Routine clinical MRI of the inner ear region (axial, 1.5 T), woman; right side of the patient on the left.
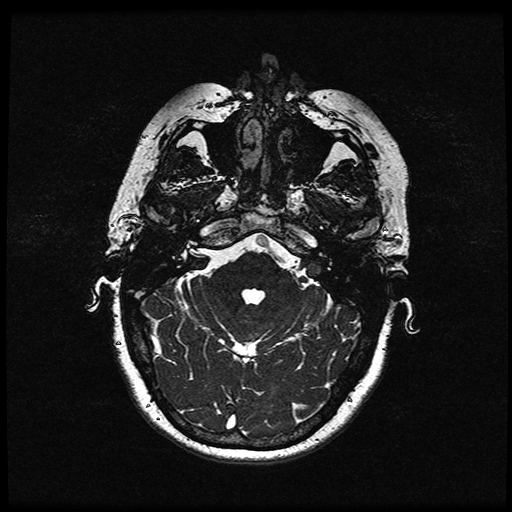
FIESTA, slice 22 of 36 (counted upward, 0.8 mm apart).
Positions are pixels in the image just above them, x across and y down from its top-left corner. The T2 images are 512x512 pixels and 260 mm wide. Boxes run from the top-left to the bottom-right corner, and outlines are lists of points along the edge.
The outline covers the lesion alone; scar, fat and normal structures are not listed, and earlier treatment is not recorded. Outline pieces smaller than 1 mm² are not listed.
There is a left-sided vestibular schwannoma (acoustic neuroma), box {"x1": 299, "y1": 259, "x2": 308, "y2": 270}. Longest in-plane diameter 6.5 mm, perpendicular width 3.8 mm. This is the lowest slice with a tumor outline.
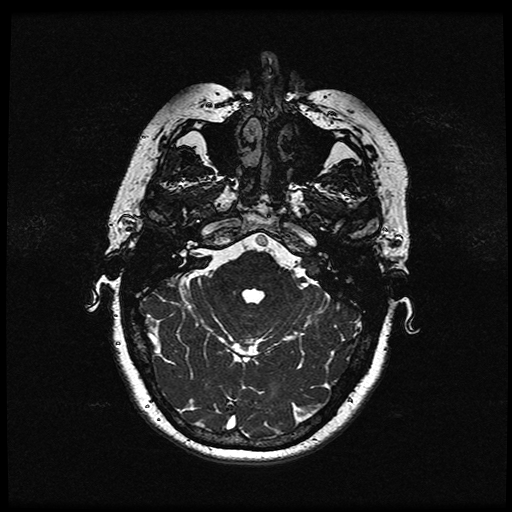
Slice 23 of 36, 0.8 mm higher.
Tumor: outline (302 260), (302 267), (305 267), (306 269), (308 267), (318 265), (317 260), (314 260), (312 258), (305 258). Longest in-plane diameter 8.4 mm, perpendicular width 6.2 mm. It is darker than the cerebrospinal fluid.
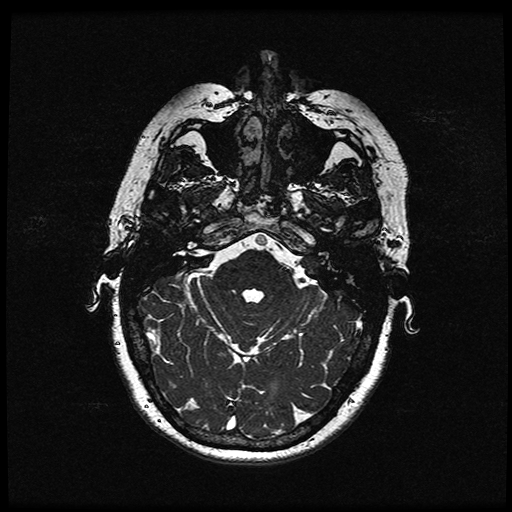
Slice 24 of 36, 0.8 mm higher.
Tumor: outline (302 257), (302 264), (303 264), (303 266), (305 266), (306 271), (310 271), (313 268), (315 268), (316 261), (314 261), (309 256), (303 256). Longest in-plane diameter 8.6 mm, perpendicular width 7.1 mm. It is darker than the cerebrospinal fluid.
These levels pass through the lower part of the tumor, which is 6.4 mm tall in all.